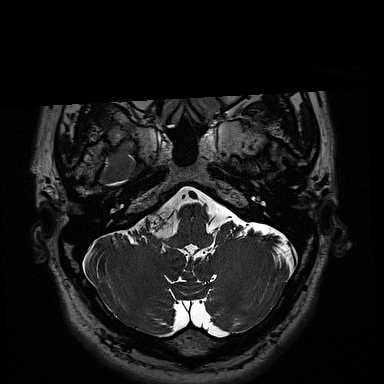
Routine clinical MRI of the inner ear region (axial, 3 T), man; right side of the patient on the left.
T2-weighted 3D SPACE image, slice 21/60 from the bottom; slice spacing 0.5 mm.
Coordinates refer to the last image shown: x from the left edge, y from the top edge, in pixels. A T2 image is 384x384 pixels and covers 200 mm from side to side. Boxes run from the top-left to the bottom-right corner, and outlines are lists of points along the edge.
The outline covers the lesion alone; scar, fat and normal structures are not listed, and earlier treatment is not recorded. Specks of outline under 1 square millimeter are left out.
On the patient's right side there is an acoustic neuroma (vestibular schwannoma): box x1=146, y1=213, x2=173, y2=241. It measures 18 x 16 mm on this slice (longest diameter and the width at right angles to it). Compared with the bright fluid it appears gray.
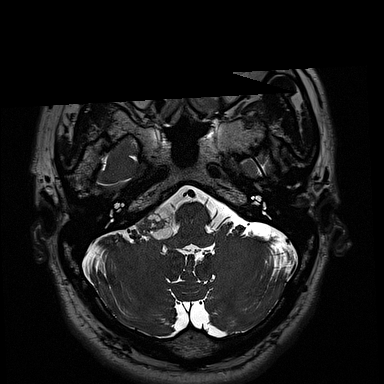
1 mm higher: slice 23/60.
Schwannoma, box x1=137, y1=207, x2=174, y2=240. It measures 20 x 17 mm on this slice (longest diameter and the width at right angles to it). It is darker than the cerebrospinal fluid.
These levels pass through the lower part of a right acoustic neuroma (vestibular schwannoma) that spans 20 mm from bottom to top.